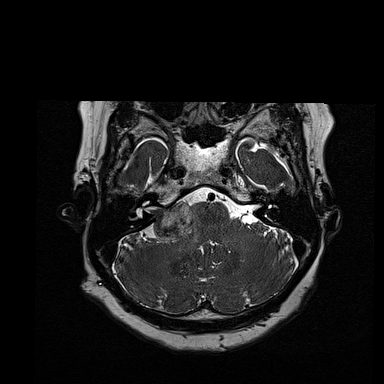
Routine clinical MRI of the inner ear region (axial, 3 T), female patient; right side of the patient on the left.
Heavily T2-weighted image, slice 24/60 from the bottom; slice spacing 0.5 mm.
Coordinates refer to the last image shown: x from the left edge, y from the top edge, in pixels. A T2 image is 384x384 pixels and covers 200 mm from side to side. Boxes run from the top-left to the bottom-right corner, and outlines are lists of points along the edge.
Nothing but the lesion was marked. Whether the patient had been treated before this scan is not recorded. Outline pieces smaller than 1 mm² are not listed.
On the patient's right side there is an acoustic neuroma (vestibular schwannoma): outline (186,200), (180,200), (171,209), (153,210), (150,212), (154,216), (154,232), (163,242), (176,242), (191,234), (194,217), (191,214). On this slice it is 25 mm along its longest axis and 24 mm across. Compared with the bright fluid it appears gray.
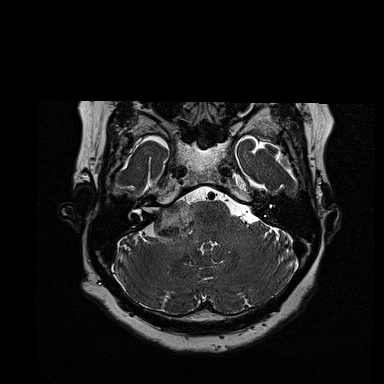
Slice 26 of 60.
The tumor on this image: outline (186,202), (182,201), (172,207), (161,208), (158,213), (155,213), (155,231), (164,241), (177,241), (187,237), (191,233), (194,226), (193,210). On this slice it is 23 mm along its longest axis and 21 mm across.
These levels pass through the middle part of a right acoustic neuroma (vestibular schwannoma) that spans 22 mm from bottom to top.